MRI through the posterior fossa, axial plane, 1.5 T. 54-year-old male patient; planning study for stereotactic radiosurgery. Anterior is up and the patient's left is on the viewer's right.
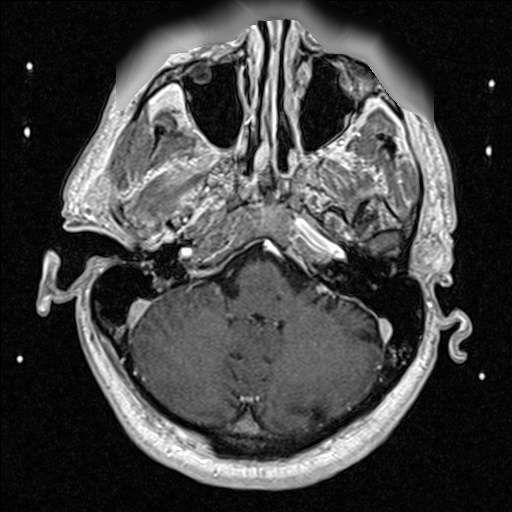
Slice 26 of 120, post-gadolinium T1-weighted (1.5 mm spacing, numbered from below).
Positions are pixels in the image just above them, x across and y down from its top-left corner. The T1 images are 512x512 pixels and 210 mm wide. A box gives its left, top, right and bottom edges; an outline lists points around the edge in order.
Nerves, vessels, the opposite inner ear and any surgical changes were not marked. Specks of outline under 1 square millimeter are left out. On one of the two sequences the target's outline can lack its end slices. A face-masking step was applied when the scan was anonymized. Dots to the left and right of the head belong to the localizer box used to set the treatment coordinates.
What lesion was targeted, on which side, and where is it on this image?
Left vestibular schwannoma (acoustic neuroma): box (x1=317 y1=286 x2=328 y2=293). Longest in-plane diameter 5 mm, perpendicular width 3 mm. The lesion enhances. This slice clips the lower edge of the tumor.
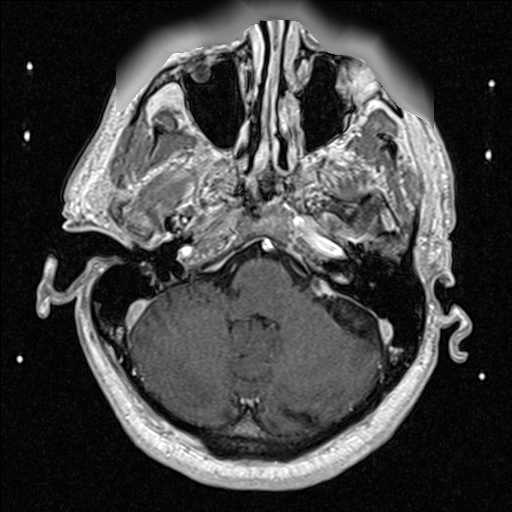
Next slice up, post-gadolinium T1-weighted (27 of 120).
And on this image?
The tumor on this image: 2 parts, outline (333,292), (330,295), (327,296), (321,297), (317,295), (316,293), (317,288), (323,281), (326,282), (328,286); box (x1=334 y1=275 x2=347 y2=283). It enhances and is brighter than brain.
These levels pass through the lower part of the tumor, which is 16 mm tall in all.